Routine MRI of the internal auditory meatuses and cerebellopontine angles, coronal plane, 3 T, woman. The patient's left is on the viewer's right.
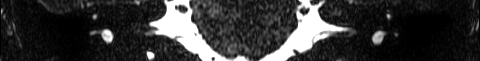
Slice 40 of 75, T2-weighted (0.3 mm spacing, numbered from anterior to posterior).
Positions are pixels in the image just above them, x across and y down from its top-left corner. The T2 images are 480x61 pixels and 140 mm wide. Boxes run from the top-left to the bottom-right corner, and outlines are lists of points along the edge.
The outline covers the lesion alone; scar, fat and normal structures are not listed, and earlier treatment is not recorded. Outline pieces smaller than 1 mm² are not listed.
Vestibular schwannoma on the right, box {"left": 130, "top": 22, "right": 151, "bottom": 36}. On this slice it is 6.5 mm along its longest axis and 5.1 mm across.
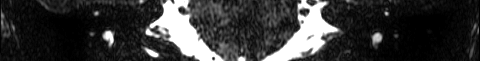
1.2 mm further back: slice 44/75.
Schwannoma, box {"left": 134, "top": 24, "right": 149, "bottom": 36}. On this slice it is 5 mm along its longest axis and 3.6 mm across.
These levels pass through the back part of a right vestibular schwannoma that spans 7.6 mm from front to back.